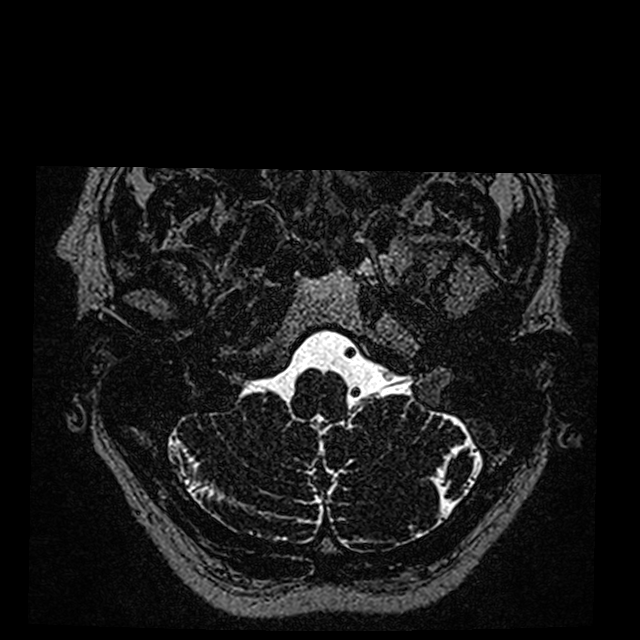
Axial 1.5 T MRI through the temporal bones and posterior fossa of a man; standard radiological display. The plane is angled, so extents across slices are measured along the stack.
Slice 20 of 72, T2-weighted 3D SPACE (0.6 mm spacing, numbered from below).
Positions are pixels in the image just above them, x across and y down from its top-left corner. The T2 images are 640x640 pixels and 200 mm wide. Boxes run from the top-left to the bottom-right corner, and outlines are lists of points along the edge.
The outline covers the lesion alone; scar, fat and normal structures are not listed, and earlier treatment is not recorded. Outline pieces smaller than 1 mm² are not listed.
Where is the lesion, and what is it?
There is a left-sided vestibular schwannoma, box (x1=384 y1=372 x2=393 y2=380). On this slice it is 3.5 mm along its longest axis and 2.8 mm across. The tumor's outline begins on this slice and continues upward.
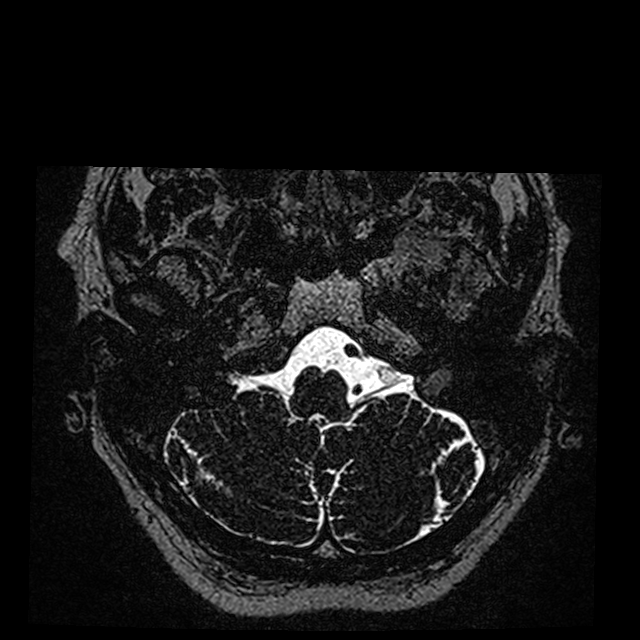
Slice 22 of 72, 1.2 mm higher.
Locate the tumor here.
Schwannoma, outline (379,369), (379,371), (378,371), (379,381), (383,382), (384,384), (395,384), (398,382), (398,375), (393,370), (391,370), (390,368), (380,368). On this slice it is 7.1 mm along its longest axis and 5.3 mm across.
These levels pass through the lower part of the tumor, which is 20 mm tall in all.